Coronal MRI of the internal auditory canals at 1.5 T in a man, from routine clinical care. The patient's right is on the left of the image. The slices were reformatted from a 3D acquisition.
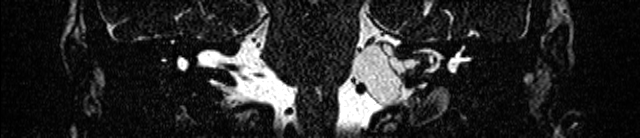
Thin-slice T2-weighted, slice 42 of 100 (counted from the front, 0.4 mm apart).
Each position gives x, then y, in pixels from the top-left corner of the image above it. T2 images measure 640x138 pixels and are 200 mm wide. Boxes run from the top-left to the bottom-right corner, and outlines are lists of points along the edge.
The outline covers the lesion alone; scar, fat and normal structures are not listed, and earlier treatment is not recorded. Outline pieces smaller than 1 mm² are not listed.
Vestibular schwannoma on the left, outline (435 58), (421 52), (397 52), (394 44), (390 42), (365 44), (353 57), (350 74), (364 84), (367 95), (381 106), (397 103), (401 97), (402 86), (407 76), (418 73), (423 68), (429 68). It measures 27 x 20 mm on this slice (longest diameter and the width at right angles to it).
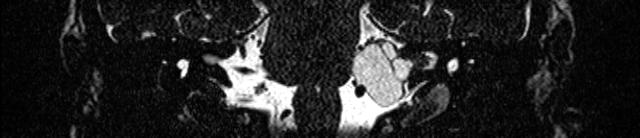
Slice 45 of 100.
Tumor: outline (378 39), (372 44), (364 44), (354 55), (351 74), (358 83), (363 84), (367 95), (379 106), (391 106), (400 103), (411 76), (429 59), (422 53), (401 52), (387 39). It measures 25 x 21 mm on this slice (longest diameter and the width at right angles to it).
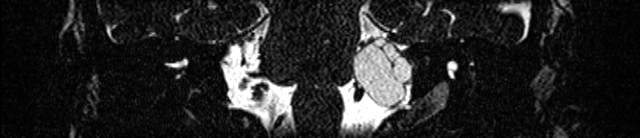
Slice 48 of 100.
Tumor: outline (364 44), (353 59), (352 67), (356 81), (379 106), (400 103), (406 96), (406 90), (410 88), (423 56), (406 53), (389 39), (374 39), (372 43). It measures 22 x 22 mm on this slice (longest diameter and the width at right angles to it).
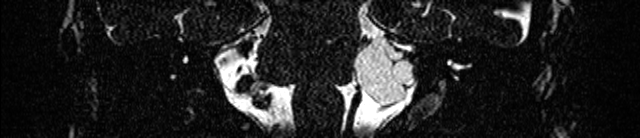
Slice 51 of 100.
Tumor: outline (373 39), (354 58), (356 81), (378 104), (401 102), (406 96), (407 89), (414 85), (420 56), (410 49), (393 45), (389 39). It measures 22 x 21 mm on this slice (longest diameter and the width at right angles to it).
These levels pass through the middle part of the tumor, which measures 29 mm from front to back in all.